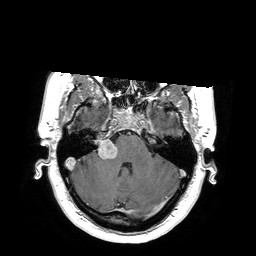
Routine clinical MRI of the inner ear region (axial, 1.5 T), woman; right side of the patient on the left.
Post-gadolinium T1-weighted, slice 34 of 100 (counted upward, 2 mm apart).
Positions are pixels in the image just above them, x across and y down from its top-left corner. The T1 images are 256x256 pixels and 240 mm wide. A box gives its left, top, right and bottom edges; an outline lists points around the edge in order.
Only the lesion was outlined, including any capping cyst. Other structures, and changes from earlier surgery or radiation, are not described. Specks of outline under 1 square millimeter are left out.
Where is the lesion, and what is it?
On the patient's right side there is a vestibular schwannoma: outline [94, 140], [93, 141], [94, 144], [99, 144], [98, 156], [100, 159], [102, 159], [102, 160], [111, 160], [111, 159], [114, 159], [117, 156], [118, 148], [109, 139]. On this slice it is 26 mm along its longest axis and 20 mm across. It enhances strongly and fairly evenly.
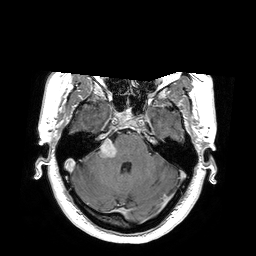
2 mm higher: slice 35/100.
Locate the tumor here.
Tumor: outline [106, 138], [102, 142], [102, 144], [100, 144], [99, 156], [103, 159], [111, 159], [116, 156], [118, 150], [113, 145], [111, 140]. On this slice it is 20 mm along its longest axis and 18 mm across. The lesion enhances.
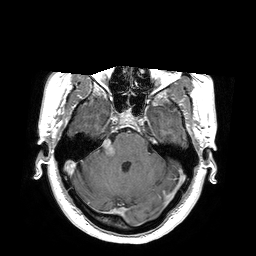
2 mm higher: slice 36/100.
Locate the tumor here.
Tumor: outline [105, 139], [102, 144], [102, 146], [104, 147], [104, 154], [108, 158], [113, 158], [116, 154], [116, 149], [111, 144], [111, 140]. On this slice it is 19 mm along its longest axis and 12 mm across. It enhances and is brighter than brain.
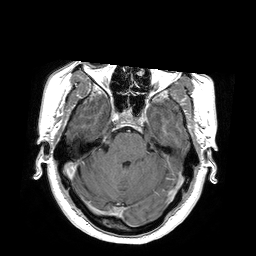
2 mm higher: slice 37/100.
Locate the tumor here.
Tumor: box left=106, top=140, right=110, bottom=145. On this slice it is 5.3 mm along its longest axis and 4.5 mm across. The tumor's outline ends on this slice.
These levels pass through the upper part of the tumor, which is 14 mm tall in all.